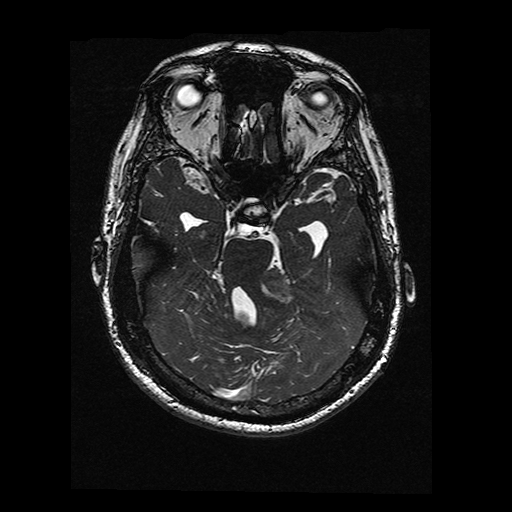
Routine MRI of the internal auditory meatuses and cerebellopontine angles, axial plane, 1.5 T, male patient. The patient's left is on the viewer's right.
FIESTA, slice 100 of 144 (counted upward, 0.4 mm apart).
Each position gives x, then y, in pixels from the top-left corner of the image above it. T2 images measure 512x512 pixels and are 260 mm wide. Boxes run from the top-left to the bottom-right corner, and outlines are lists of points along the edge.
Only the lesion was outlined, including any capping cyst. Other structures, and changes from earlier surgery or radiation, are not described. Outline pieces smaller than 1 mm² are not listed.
On the patient's left side there is an acoustic neuroma (vestibular schwannoma): box [261, 266, 293, 304]. It measures 20 x 15 mm on this slice (longest diameter and the width at right angles to it). Compared with the bright fluid it appears gray.
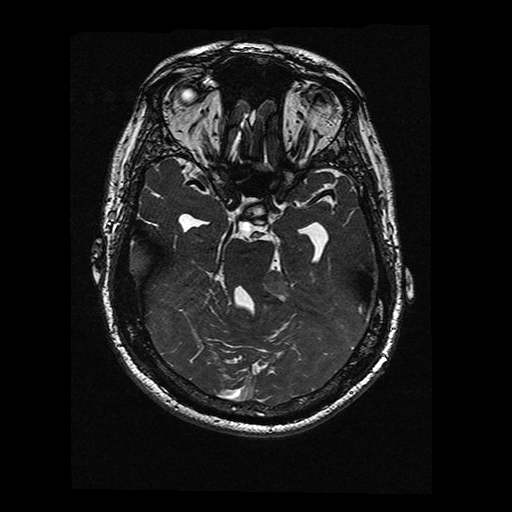
Slice 103 of 144, 1.2 mm higher.
The tumor on this image: box [263, 269, 292, 301]. It measures 19 x 12 mm on this slice (longest diameter and the width at right angles to it). Its signal is lower than that of CSF on this sequence.
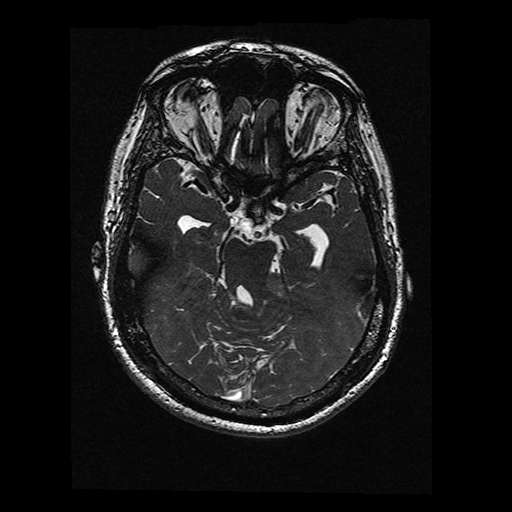
Slice 106 of 144, 1.2 mm higher.
The tumor on this image: box [265, 273, 286, 300]. It measures 15 x 10 mm on this slice (longest diameter and the width at right angles to it). It is darker than the cerebrospinal fluid.
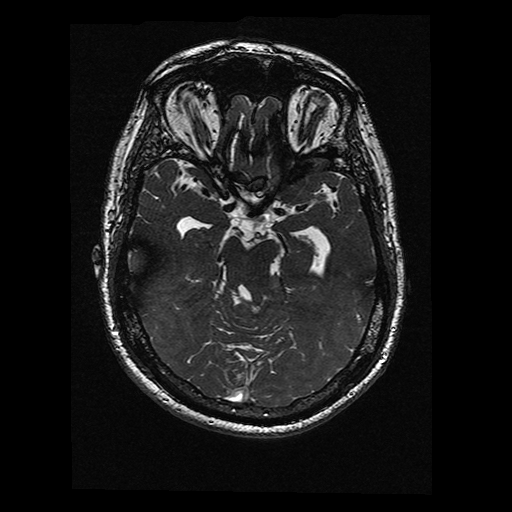
Slice 109 of 144, 1.2 mm higher.
The tumor on this image: box [269, 277, 280, 290]. It measures 7.7 x 6.2 mm on this slice (longest diameter and the width at right angles to it). Its signal is lower than that of CSF on this sequence. The tumor's outline ends on this slice.
These levels pass through the upper part of a left acoustic neuroma (vestibular schwannoma) that spans 32 mm from bottom to top.